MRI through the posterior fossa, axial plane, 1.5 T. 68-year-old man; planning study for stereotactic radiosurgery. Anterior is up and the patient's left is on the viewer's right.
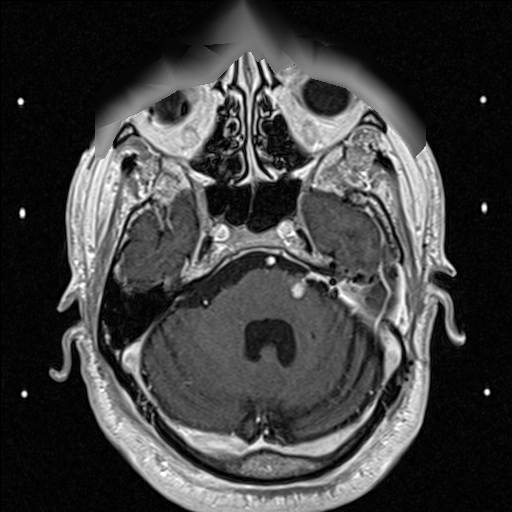
Contrast-enhanced T1-weighted 3D gradient-echo image, slice 53/120 from the bottom; slice spacing 1.5 mm.
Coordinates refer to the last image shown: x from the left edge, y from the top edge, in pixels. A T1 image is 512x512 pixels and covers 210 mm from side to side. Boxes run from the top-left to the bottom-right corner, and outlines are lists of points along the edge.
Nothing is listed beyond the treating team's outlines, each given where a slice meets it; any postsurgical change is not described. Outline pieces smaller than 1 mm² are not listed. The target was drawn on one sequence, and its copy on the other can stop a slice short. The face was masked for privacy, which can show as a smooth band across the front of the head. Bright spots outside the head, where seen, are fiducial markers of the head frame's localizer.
There is a left-sided vestibular schwannoma, box [291, 281, 306, 299]. It measures 7.2 x 6.2 mm on this slice (longest diameter and the width at right angles to it). The lesion enhances fairly homogeneously.
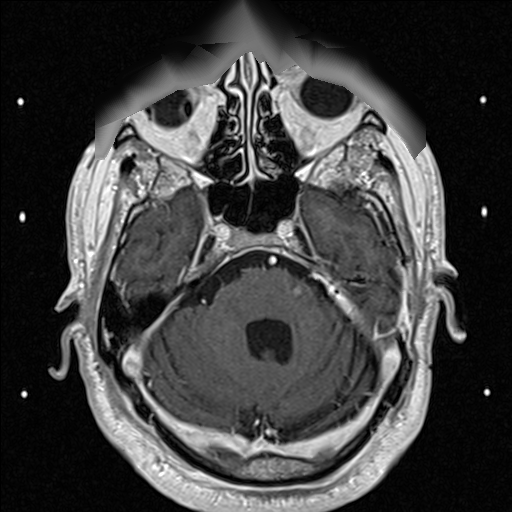
Next slice up, contrast-enhanced T1-weighted 3D gradient-echo (54 of 120).
Tumor: box [294, 288, 300, 295]. It measures 2.8 x 2.7 mm on this slice (longest diameter and the width at right angles to it). The lesion enhances. This slice clips the upper edge of the tumor.
These levels pass through the upper part of a left vestibular schwannoma that spans 15 mm from bottom to top.